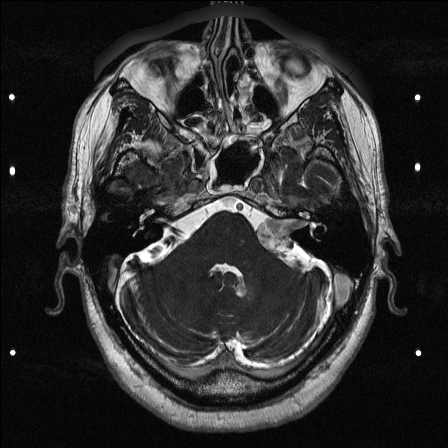
Axial MRI of the head at 1.5 T in a 61-year-old man, acquired for Gamma Knife radiosurgery planning. The patient's right is on the left of the image.
Slice 40 of 80, CISS (1.5 mm spacing, numbered from below).
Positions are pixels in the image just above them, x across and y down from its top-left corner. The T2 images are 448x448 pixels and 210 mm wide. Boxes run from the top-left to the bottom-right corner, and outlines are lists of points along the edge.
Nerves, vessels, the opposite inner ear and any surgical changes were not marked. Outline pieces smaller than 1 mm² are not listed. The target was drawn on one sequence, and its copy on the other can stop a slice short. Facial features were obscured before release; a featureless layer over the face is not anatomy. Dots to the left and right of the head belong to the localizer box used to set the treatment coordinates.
Acoustic neuroma (vestibular schwannoma) on the left, outline [306,223], [304,227], [294,231], [290,235], [295,244], [292,250], [287,252], [278,253], [267,250], [260,244], [256,238], [256,230], [259,225], [268,217], [280,220], [295,219], [305,221]. On this slice it is 24 mm along its longest axis and 18 mm across.
Cochlea on the left, box {"left": 299, "top": 212, "right": 310, "bottom": 219}.
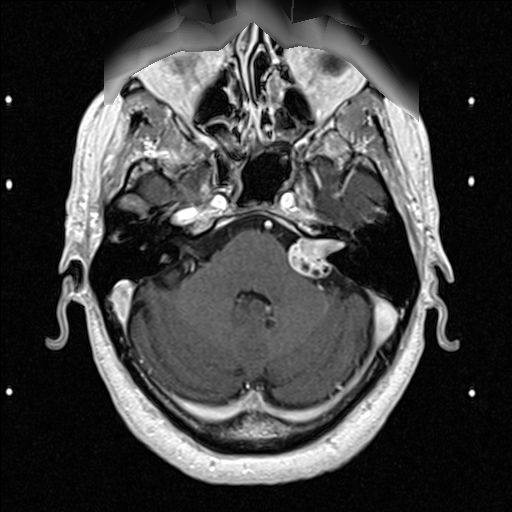
The matching contrast-enhanced T1-weighted 3D gradient-echo slice (42 of 120).
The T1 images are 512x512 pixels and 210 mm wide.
The tumor on this image: outline [345,244], [344,247], [326,257], [332,268], [328,275], [323,278], [312,278], [300,275], [292,269], [288,262], [287,252], [290,247], [300,238], [315,240], [333,240], [344,242]. On this slice it is 25 mm along its longest axis and 18 mm across. The enhancement is patchy, and part of the lesion stays darker.
Cochlea on the left, box {"left": 337, "top": 232, "right": 348, "bottom": 240}.
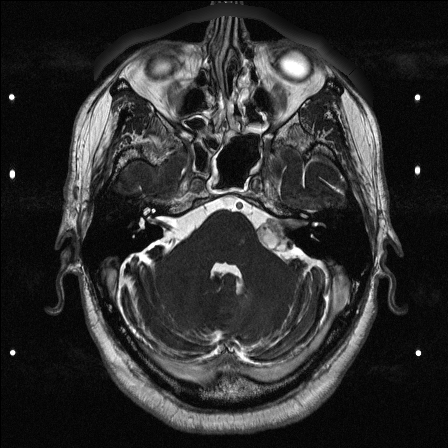
Next slice up, CISS (41 of 80).
The tumor on this image: outline [305,222], [305,224], [299,227], [285,230], [286,236], [293,241], [293,246], [290,251], [277,252], [269,250], [262,246], [257,237], [257,232], [259,226], [269,218]. On this slice it is 24 mm along its longest axis and 18 mm across.
Cochlea on the left, box {"left": 301, "top": 214, "right": 307, "bottom": 218}.
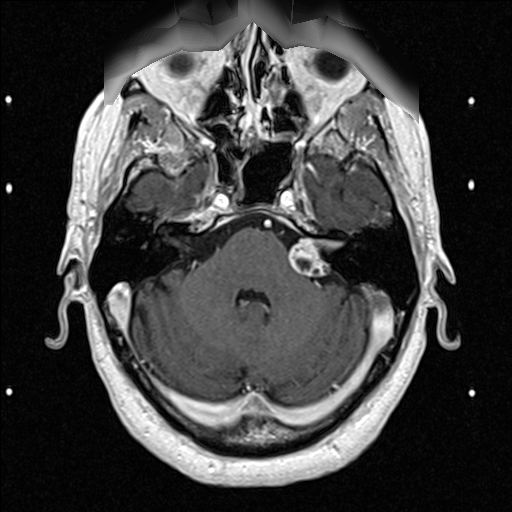
The matching contrast-enhanced T1-weighted 3D gradient-echo slice (43 of 120).
The tumor on this image: outline [343,243], [342,245], [336,248], [319,250], [321,259], [329,264], [329,271], [325,276], [310,277], [301,275], [294,270], [288,260], [287,257], [291,248], [301,238]. On this slice it is 24 mm along its longest axis and 18 mm across.
The tumor is at its widest on T1 slice 42: 25 x 18 mm. Over all slices it is 15 mm tall, with a volume of 2.4 cm³.
At their closest over all slices, the outlines of the tumor and the cochlea are 1.2 mm apart.